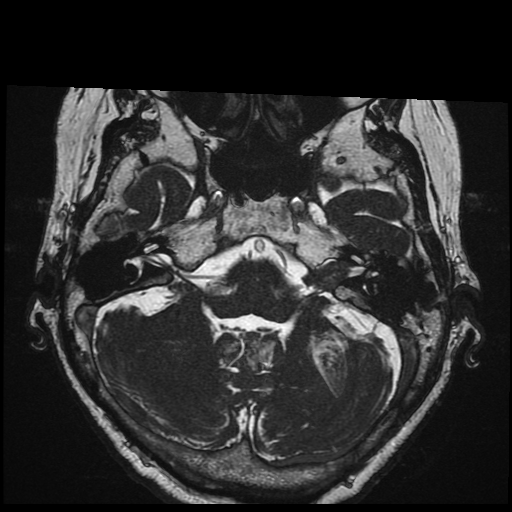
Routine MRI of the internal auditory meatuses and cerebellopontine angles, axial plane, 1.5 T, female patient. The patient's left is on the viewer's right.
High-resolution T2-weighted (FIESTA), slice 23 of 64 (counted upward, 0.5 mm apart).
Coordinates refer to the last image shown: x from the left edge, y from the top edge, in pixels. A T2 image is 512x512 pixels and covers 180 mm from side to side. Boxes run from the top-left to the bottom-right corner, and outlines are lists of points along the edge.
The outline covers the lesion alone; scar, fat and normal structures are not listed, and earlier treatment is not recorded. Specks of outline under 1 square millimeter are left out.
Vestibular schwannoma on the left, outline (349,265), (345,262), (330,263), (322,268), (315,269), (312,272), (306,274), (303,278), (303,282), (309,286), (315,286), (324,291), (333,291), (337,284), (346,278), (349,271). It measures 17 x 9.5 mm on this slice (longest diameter and the width at right angles to it). Compared with the bright fluid it appears gray.
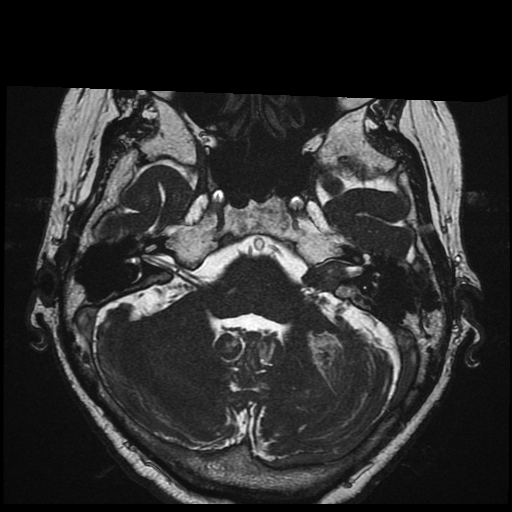
Slice 25 of 64.
Tumor: outline (347,266), (340,262), (331,262), (321,267), (310,269), (303,276), (305,286), (320,289), (322,291), (334,291), (341,282), (346,282), (349,280), (349,276), (347,275). It measures 16 x 10 mm on this slice (longest diameter and the width at right angles to it).
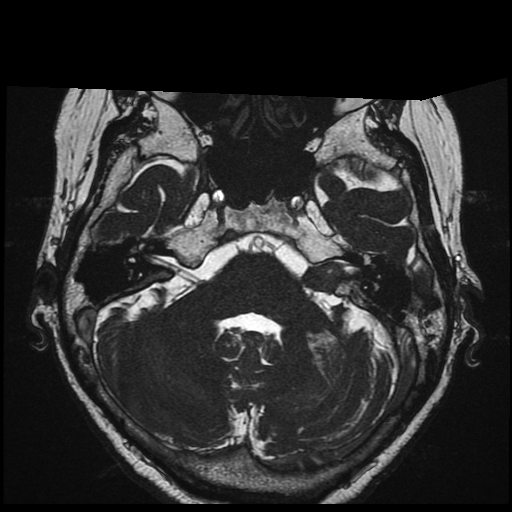
Slice 27 of 64.
Tumor: outline (349,273), (343,266), (335,262), (329,262), (320,266), (311,266), (307,269), (306,273), (302,277), (302,283), (305,287), (313,291), (317,291), (326,295), (334,295), (337,287), (342,282), (345,282), (349,279). It measures 17 x 12 mm on this slice (longest diameter and the width at right angles to it).
These levels pass through the lower part of a left vestibular schwannoma that spans 11 mm from bottom to top.